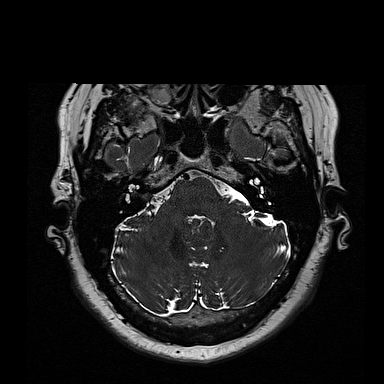
Routine MRI of the internal auditory meatuses and cerebellopontine angles, axial plane, 3 T, female patient. The patient's left is on the viewer's right.
Slice 33 of 60, T2-weighted 3D SPACE (0.5 mm spacing, numbered from below).
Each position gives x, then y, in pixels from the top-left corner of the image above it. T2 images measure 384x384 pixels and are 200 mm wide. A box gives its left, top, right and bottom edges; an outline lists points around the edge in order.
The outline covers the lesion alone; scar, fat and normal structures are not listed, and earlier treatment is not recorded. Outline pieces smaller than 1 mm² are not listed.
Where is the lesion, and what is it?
There is a right-sided vestibular schwannoma, outline [132, 194], [133, 197], [134, 196], [142, 197], [142, 199], [145, 201], [149, 201], [152, 198], [151, 193], [140, 194], [140, 193], [135, 192]. On this slice it is 10 mm along its longest axis and 4.6 mm across.
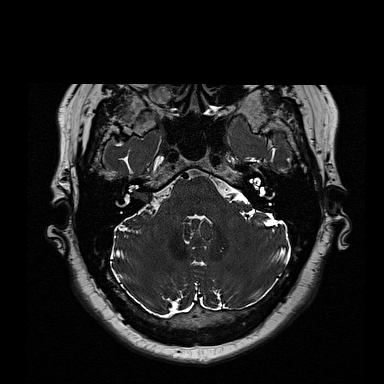
Slice 35 of 60, 1 mm higher.
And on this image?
Schwannoma, box left=134, top=192, right=152, bottom=203. On this slice it is 10 mm along its longest axis and 5.8 mm across. Compared with the bright fluid it appears gray.
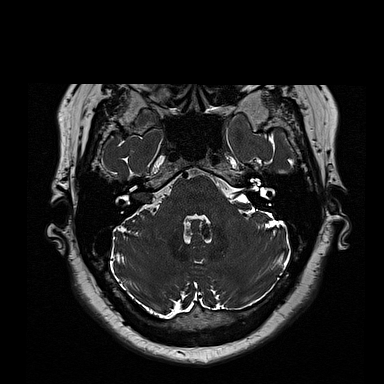
Slice 37 of 60, 1 mm higher.
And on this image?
Schwannoma, box left=133, top=192, right=153, bottom=203. On this slice it is 11 mm along its longest axis and 6.1 mm across.
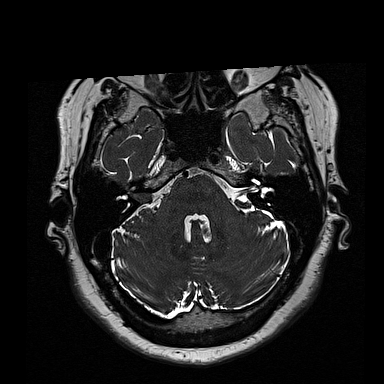
Slice 39 of 60, 1 mm higher.
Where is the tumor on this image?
Schwannoma, box left=130, top=193, right=152, bottom=203. On this slice it is 12 mm along its longest axis and 6.6 mm across.
These levels pass through the lower part of the tumor, which is 8 mm tall in all.